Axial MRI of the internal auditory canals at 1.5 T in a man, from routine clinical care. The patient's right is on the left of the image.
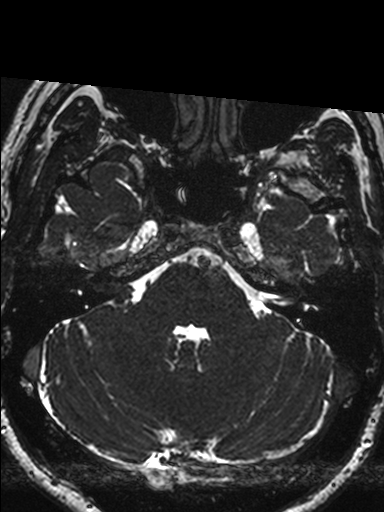
High-resolution T2-weighted (CISS) image, slice 46/64 from the bottom; slice spacing 0.7 mm.
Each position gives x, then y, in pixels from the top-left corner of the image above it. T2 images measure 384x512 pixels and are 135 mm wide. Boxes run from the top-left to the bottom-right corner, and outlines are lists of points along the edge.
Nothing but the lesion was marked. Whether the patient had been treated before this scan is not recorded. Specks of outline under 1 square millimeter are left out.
There is a right-sided vestibular schwannoma, outline [90,283], [91,288], [95,292], [110,295], [116,304], [123,304], [125,301], [127,301], [130,298], [130,295], [133,291], [133,288], [130,287], [129,285], [123,285], [121,283], [106,283], [106,282]. On this slice it is 15 mm along its longest axis and 7.5 mm across. It is darker than the cerebrospinal fluid.
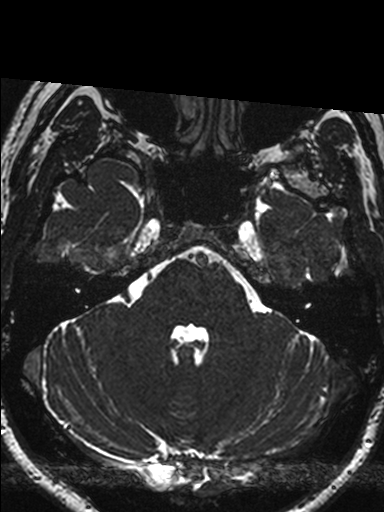
Slice 48 of 64, 1.4 mm higher.
Tumor: box {"left": 122, "top": 289, "right": 130, "bottom": 297}. On this slice it is 3.5 mm along its longest axis and 2.5 mm across. This is the highest slice with a tumor outline.
The tumor is at its widest on slice 46: 15 x 7.5 mm. Over all slices it is 6.3 mm tall, with a volume of 0.33 cm³.